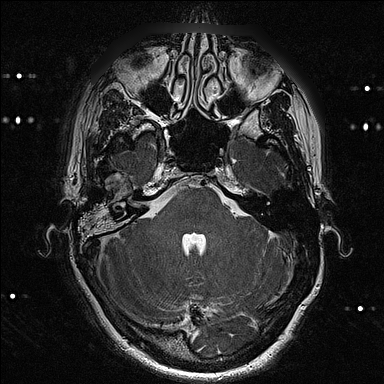
57-year-old woman. Axial 1.5 T MRI through the skull base and posterior fossa, done to plan Gamma Knife treatment; right side of the patient on the left.
T2-weighted 3D turbo spin-echo, slice 10 of 20 (counted upward, 1.5 mm apart).
Findings:
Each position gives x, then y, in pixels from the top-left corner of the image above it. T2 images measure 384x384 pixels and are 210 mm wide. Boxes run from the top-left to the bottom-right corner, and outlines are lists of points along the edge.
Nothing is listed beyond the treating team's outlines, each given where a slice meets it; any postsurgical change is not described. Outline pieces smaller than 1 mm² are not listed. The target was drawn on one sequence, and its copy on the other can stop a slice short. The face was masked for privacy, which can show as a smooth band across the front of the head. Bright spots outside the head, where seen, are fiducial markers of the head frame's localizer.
Right acoustic neuroma (vestibular schwannoma): box {"left": 106, "top": 171, "right": 134, "bottom": 202}. It measures 18 x 16 mm on this slice (longest diameter and the width at right angles to it). Compared with the bright fluid it appears gray.
The right cochlea: box {"left": 128, "top": 197, "right": 131, "bottom": 199}.
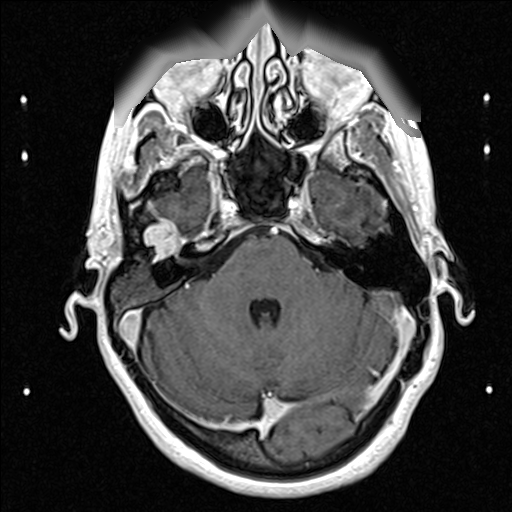
Nearly the same level, T1-weighted with contrast, slice 36/120.
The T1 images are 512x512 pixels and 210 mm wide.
Tumor: box {"left": 144, "top": 220, "right": 181, "bottom": 263}. It measures 18 x 16 mm on this slice (longest diameter and the width at right angles to it). It enhances strongly and fairly evenly.
The right cochlea: box {"left": 174, "top": 254, "right": 180, "bottom": 258}.
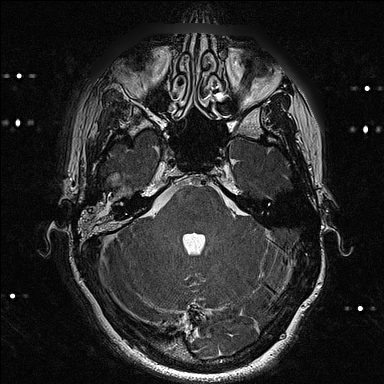
Next slice up, T2-weighted 3D turbo spin-echo (11 of 20).
Tumor: box {"left": 106, "top": 170, "right": 135, "bottom": 202}. It measures 18 x 17 mm on this slice (longest diameter and the width at right angles to it).
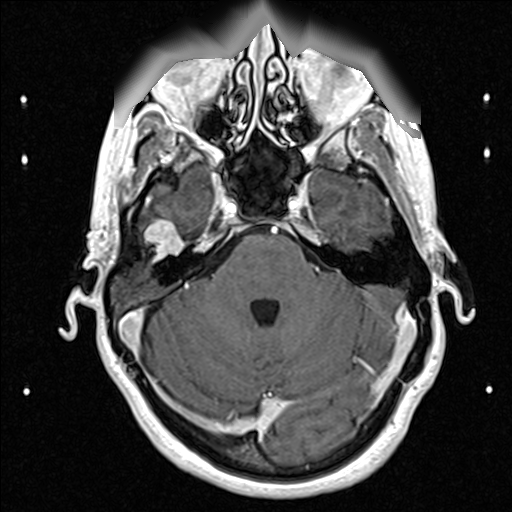
Nearly the same level, T1-weighted with contrast, slice 37/120.
Tumor: box {"left": 144, "top": 220, "right": 183, "bottom": 263}. It measures 18 x 17 mm on this slice (longest diameter and the width at right angles to it).
IMPRESSION:
Largest axial size 18 x 17 mm, craniocaudal extent 14 mm, volume 1.4 cm³ (from the T1 outlines on all slices).
At its closest, the tumor reaches to within a millimeter of the cochlea.